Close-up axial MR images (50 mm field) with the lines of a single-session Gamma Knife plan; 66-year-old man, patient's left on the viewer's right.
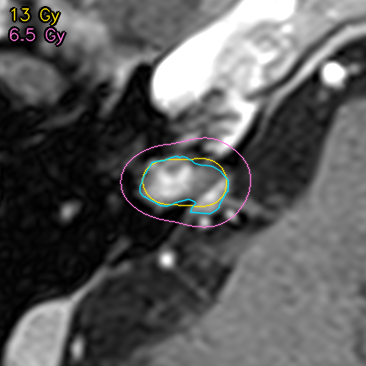
Lower level, T1-weighted with contrast.
Findings:
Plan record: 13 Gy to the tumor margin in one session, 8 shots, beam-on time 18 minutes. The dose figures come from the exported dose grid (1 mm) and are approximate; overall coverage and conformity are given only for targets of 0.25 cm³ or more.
A right vestibular schwannoma (acoustic neuroma) is outlined in cyan. The prescription dose of 13 Gy is drawn in yellow and the 6.5 Gy isodose in pink. The prescription line covers about 90% of the target on this slice.
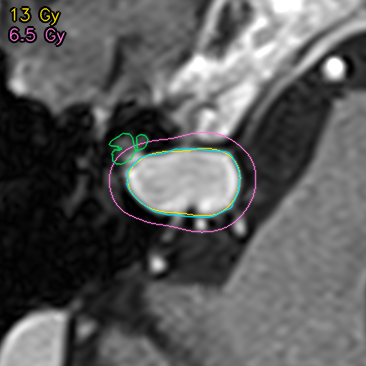
Level of the largest cross-section, T1-weighted with contrast.
Green: the right cochlea. The prescription line covers about 98% of the target on this slice. Part of the cochlea is inside the 6.5 Gy line here.
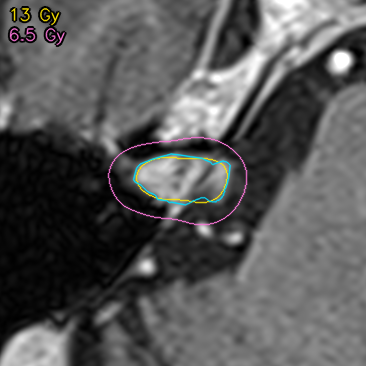
Upper level, T1-weighted with contrast.
The prescription line covers about 94% of the target on this slice.
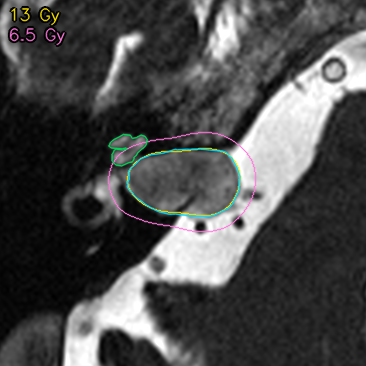
Cochlear level, heavily T2-weighted 3D CISS.
The prescription line encloses essentially the whole target on this slice. Part of the cochlea is inside the 6.5 Gy line here.
Impression:
The target volume is 0.70 cm³ and the prescription isodose volume is 0.69 cm³. Coverage is about 94% and selectivity about 0.95, for a Paddick conformity index of about 0.90. The gradient index is about 2.6. The maximum dose is about 24 Gy, so the prescription falls on the 53% isodose.
Over all its slices, the cochlea receives a mean dose of about 5.4 Gy and a maximum of about 10.7 Gy.